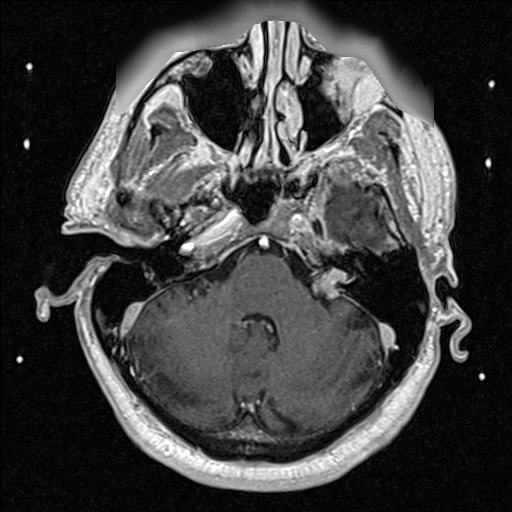
Stereotactic planning MRI (1.5 T), axial, 54-year-old man. Standard radiological display.
T1-weighted with contrast image, slice 29/120 from the bottom; slice spacing 1.5 mm.
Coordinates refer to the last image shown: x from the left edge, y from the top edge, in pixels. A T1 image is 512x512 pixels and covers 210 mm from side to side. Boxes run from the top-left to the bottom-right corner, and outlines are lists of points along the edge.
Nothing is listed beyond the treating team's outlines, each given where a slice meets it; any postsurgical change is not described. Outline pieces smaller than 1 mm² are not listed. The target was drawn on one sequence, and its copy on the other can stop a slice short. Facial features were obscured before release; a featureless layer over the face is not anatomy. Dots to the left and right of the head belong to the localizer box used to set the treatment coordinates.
There is a left-sided vestibular schwannoma (acoustic neuroma), outline [313, 292], [313, 288], [314, 284], [325, 278], [330, 272], [339, 270], [347, 274], [346, 280], [337, 282], [335, 285], [335, 289], [338, 292], [337, 297], [324, 298], [317, 295]. It measures 16 x 10 mm on this slice (longest diameter and the width at right angles to it). It enhances and is brighter than brain.
The left cochlea: box left=344, top=265, right=353, bottom=271.
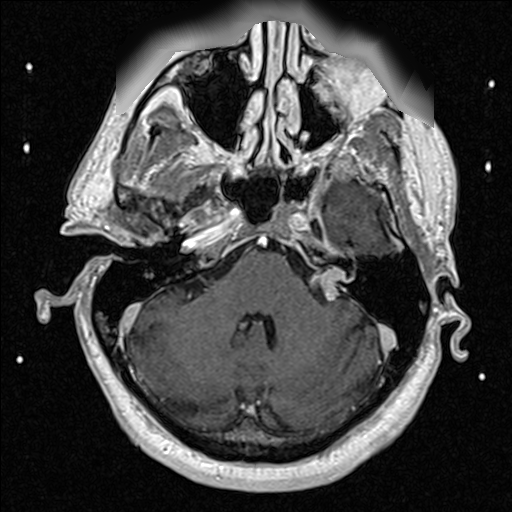
Slice 30 of 120, T1-weighted with contrast.
Tumor: outline [342, 270], [343, 274], [343, 278], [337, 281], [335, 286], [337, 291], [336, 297], [326, 300], [317, 297], [310, 288], [310, 283], [314, 277], [326, 276], [332, 270]. It measures 15 x 12 mm on this slice (longest diameter and the width at right angles to it). It enhances unevenly, with darker areas inside.
These levels pass through the middle part of a left vestibular schwannoma (acoustic neuroma) that spans 16 mm from bottom to top.
At their closest over all slices, the outlines of the tumor and the cochlea are 1.5 mm apart.